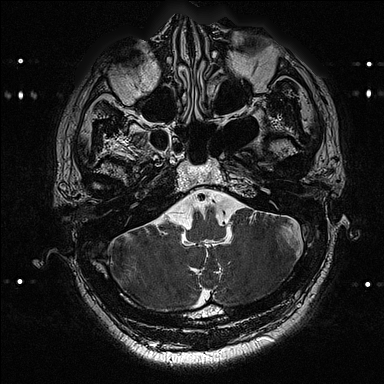
Axial MRI of the head at 1.5 T in a 60-year-old male patient, acquired for Gamma Knife radiosurgery planning. The patient's right is on the left of the image.
Slice 12 of 40, high-resolution T2-weighted (1.5 mm spacing, numbered from below).
Findings:
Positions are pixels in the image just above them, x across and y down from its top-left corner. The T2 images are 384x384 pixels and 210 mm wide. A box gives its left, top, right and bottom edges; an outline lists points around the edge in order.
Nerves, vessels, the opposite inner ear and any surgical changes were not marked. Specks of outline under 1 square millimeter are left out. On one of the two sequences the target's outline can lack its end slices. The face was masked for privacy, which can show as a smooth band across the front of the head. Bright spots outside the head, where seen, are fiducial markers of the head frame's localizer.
Vestibular schwannoma (acoustic neuroma) on the right, box x1=162, y1=215, x2=168, y2=221. On this slice it is 3.6 mm along its longest axis and 2.9 mm across.
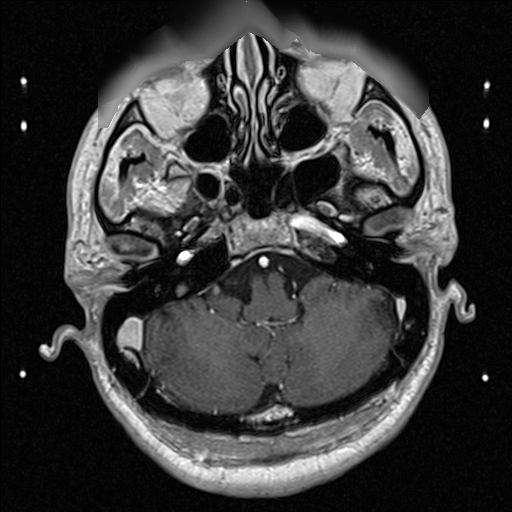
The matching contrast-enhanced T1-weighted 3D gradient-echo slice (31 of 120).
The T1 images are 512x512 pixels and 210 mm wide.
Schwannoma, box x1=215, y1=287, x2=218, y2=293. On this slice it is 2.5 mm along its longest axis and 1.6 mm across. The lesion enhances. This is the lowest slice with a tumor outline.
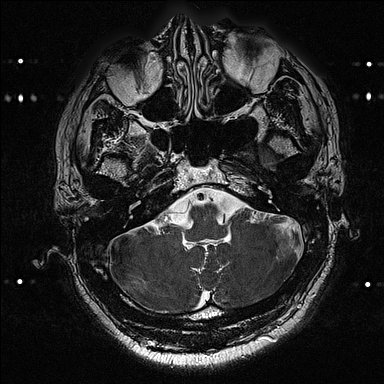
Slice 13 of 40, high-resolution T2-weighted.
Schwannoma, box x1=153, y1=208, x2=171, y2=226. On this slice it is 11 mm along its longest axis and 8 mm across.
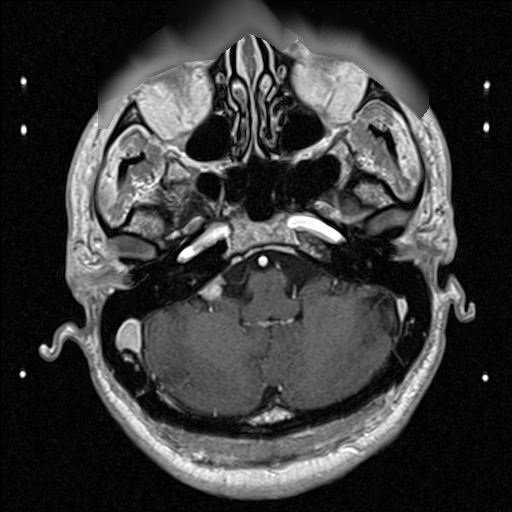
The matching contrast-enhanced T1-weighted 3D gradient-echo slice (32 of 120).
Schwannoma, box x1=201, y1=276, x2=222, y2=300. On this slice it is 11 mm along its longest axis and 7.1 mm across. The lesion enhances fairly homogeneously.
Impression:
These levels pass through the lower part of the tumor, which is 14 mm tall in all.